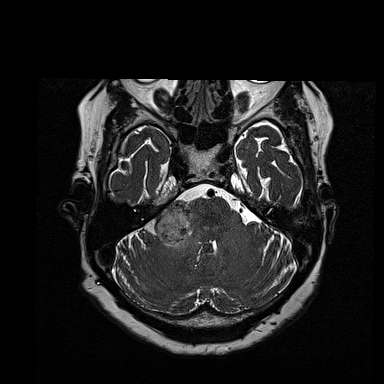
Axial 3 T MRI through the temporal bones and posterior fossa of a woman; standard radiological display.
High-resolution T2-weighted (SPACE), slice 33 of 60 (counted upward, 0.5 mm apart).
Findings:
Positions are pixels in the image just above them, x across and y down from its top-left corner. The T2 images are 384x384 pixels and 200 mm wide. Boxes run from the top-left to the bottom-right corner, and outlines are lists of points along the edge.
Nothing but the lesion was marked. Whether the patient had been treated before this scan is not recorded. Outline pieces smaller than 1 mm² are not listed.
Right vestibular schwannoma: box (x1=156 y1=200 x2=195 y2=248). It measures 26 x 20 mm on this slice (longest diameter and the width at right angles to it). It is darker than the cerebrospinal fluid.
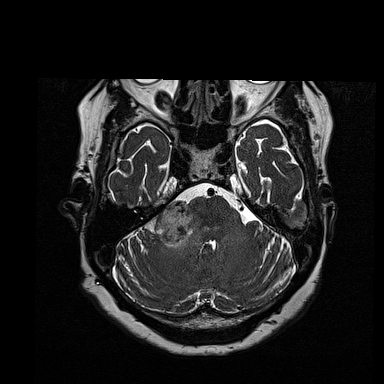
Slice 35 of 60.
Tumor: box (x1=155 y1=200 x2=194 y2=248). It measures 26 x 21 mm on this slice (longest diameter and the width at right angles to it).
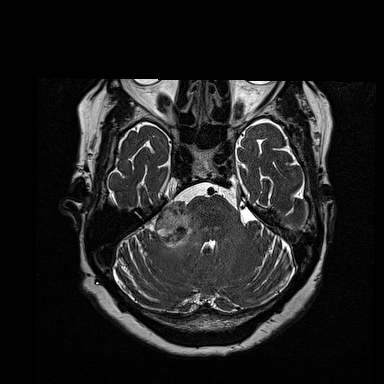
Slice 37 of 60.
Tumor: box (x1=156 y1=200 x2=194 y2=250). It measures 27 x 20 mm on this slice (longest diameter and the width at right angles to it). It is darker than the cerebrospinal fluid.
IMPRESSION:
Largest axial size 27 x 20 mm, craniocaudal extent 22 mm, volume 4.9 cm³ (from the T2 outlines on all slices).